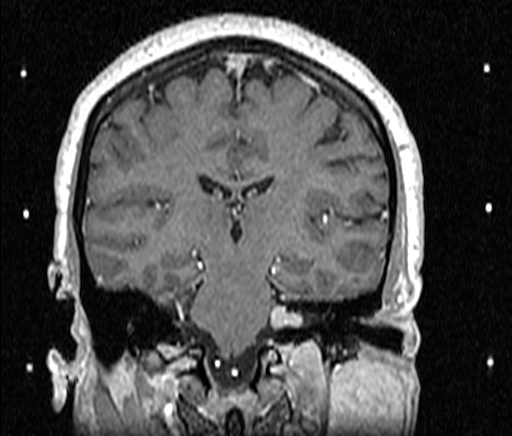
Coronal reformats of a 1.5 T MRI of the head in a 45-year-old female patient, acquired in the axial plane for Gamma Knife radiosurgery planning. The head is up and the patient's right is on the left of the image.
Contrast-enhanced T1-weighted 3D gradient-echo, coronal plane 1 of 3, front to back.
Findings:
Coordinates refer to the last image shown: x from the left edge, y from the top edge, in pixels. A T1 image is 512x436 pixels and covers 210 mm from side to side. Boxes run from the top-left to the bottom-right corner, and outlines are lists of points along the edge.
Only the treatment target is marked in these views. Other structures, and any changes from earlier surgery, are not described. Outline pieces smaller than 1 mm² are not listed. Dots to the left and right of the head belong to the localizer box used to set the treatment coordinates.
On the patient's left side there is a vestibular schwannoma: box {"left": 271, "top": 306, "right": 302, "bottom": 328}. Transverse 13 mm, craniocaudal 9 mm in this plane. Enhancement is strong and mostly uniform.
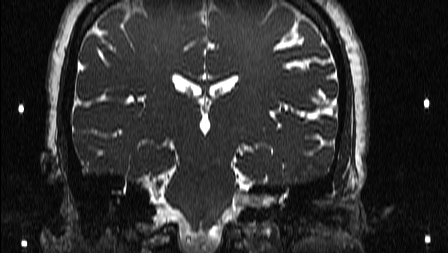
Heavily T2-weighted 3D CISS, same coronal plane.
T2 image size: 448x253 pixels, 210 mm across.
The tumor on this image: box {"left": 236, "top": 189, "right": 263, "bottom": 208}. Transverse 13 mm, craniocaudal 8.9 mm in this plane. Compared with the bright fluid it appears gray.
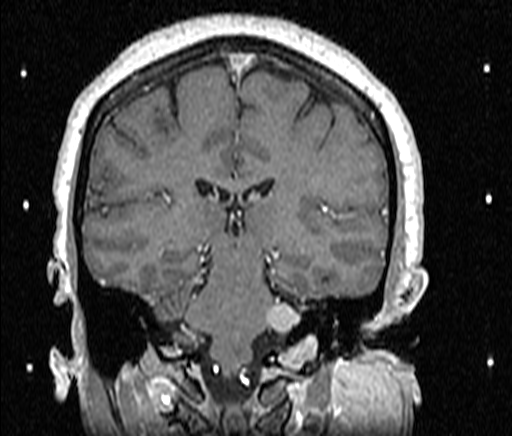
Contrast-enhanced T1-weighted 3D gradient-echo, coronal plane 2 of 3, front to back.
The tumor on this image: box {"left": 267, "top": 303, "right": 300, "bottom": 332}. Transverse 14 mm, craniocaudal 12 mm in this plane.
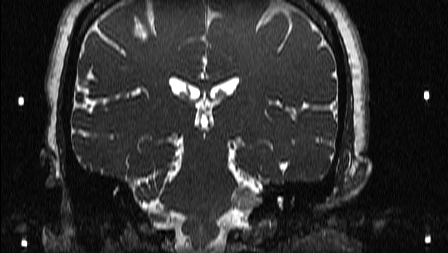
Heavily T2-weighted 3D CISS, same coronal plane.
The tumor on this image: box {"left": 232, "top": 186, "right": 261, "bottom": 212}. Transverse 14 mm, craniocaudal 12 mm in this plane. Compared with the bright fluid it appears gray.
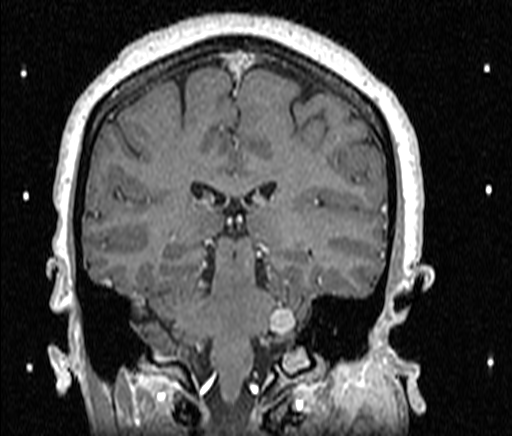
Contrast-enhanced T1-weighted 3D gradient-echo, coronal plane 3 of 3, front to back.
The tumor on this image: box {"left": 270, "top": 309, "right": 295, "bottom": 335}. Transverse 10 mm, craniocaudal 11 mm in this plane. Enhancement is strong and mostly uniform.
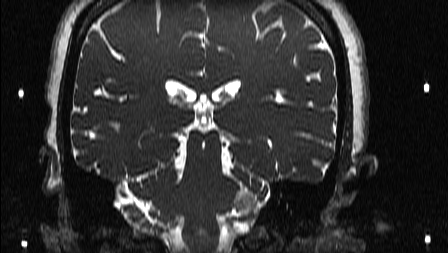
Heavily T2-weighted 3D CISS, same coronal plane.
The tumor on this image: box {"left": 235, "top": 192, "right": 257, "bottom": 215}. Transverse 10 mm, craniocaudal 11 mm in this plane.
IMPRESSION:
From the outlines on all axial T1 slices, the tumor spans 15 mm from side to side, 15 mm from front to back and 14 mm from bottom to top; its volume is 1.1 cm³.